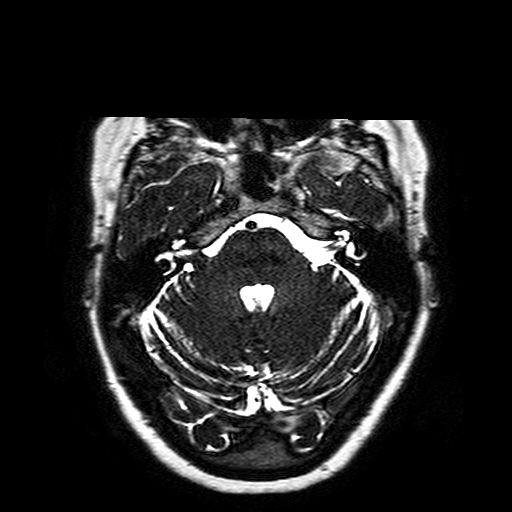
Routine clinical MRI of the inner ear region (axial, 1.5 T), woman; right side of the patient on the left.
High-resolution T2-weighted (DRIVE), slice 33 of 60 (counted upward, 0.6 mm apart).
FINDINGS:
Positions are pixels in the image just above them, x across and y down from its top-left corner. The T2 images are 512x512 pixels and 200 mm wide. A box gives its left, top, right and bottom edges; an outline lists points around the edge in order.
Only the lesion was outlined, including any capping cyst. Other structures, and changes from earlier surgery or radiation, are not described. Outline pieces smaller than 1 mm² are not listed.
There is a right-sided vestibular schwannoma (acoustic neuroma), box {"x1": 191, "y1": 253, "x2": 208, "y2": 272}. Longest in-plane diameter 8.2 mm, perpendicular width 7.1 mm. Its signal is lower than that of CSF on this sequence.
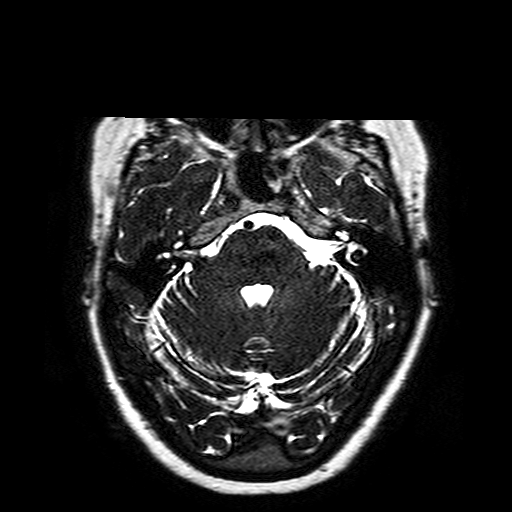
1.2 mm higher: slice 35/60.
Tumor: box {"x1": 193, "y1": 255, "x2": 208, "y2": 270}. Longest in-plane diameter 6.4 mm, perpendicular width 6.1 mm.
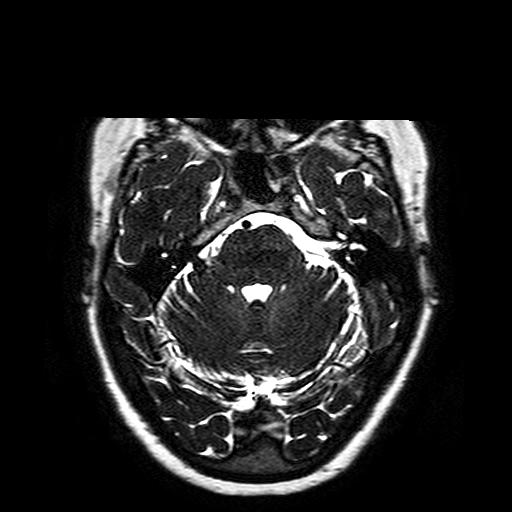
1.2 mm higher: slice 37/60.
Tumor: box {"x1": 193, "y1": 255, "x2": 205, "y2": 274}. Longest in-plane diameter 8 mm, perpendicular width 4.8 mm.
IMPRESSION:
These levels pass through the middle part of a right vestibular schwannoma (acoustic neuroma) that spans 9.6 mm from bottom to top.